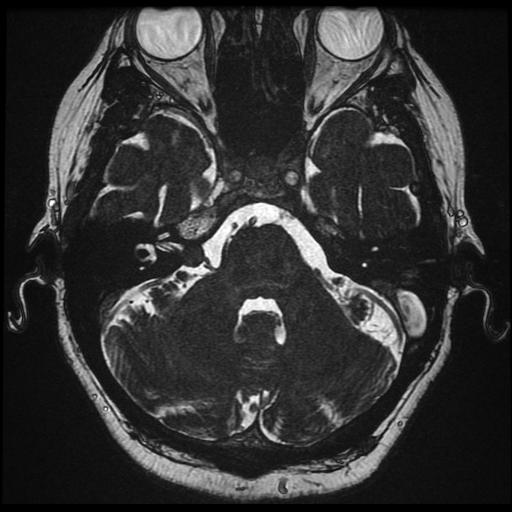
Axial 1.5 T MRI through the temporal bones and posterior fossa of a woman; standard radiological display. The slices are somewhat oblique; heights and depths follow the stack.
High-resolution T2-weighted (FIESTA) image, slice 37/64 from the bottom; slice spacing 0.5 mm.
FINDINGS:
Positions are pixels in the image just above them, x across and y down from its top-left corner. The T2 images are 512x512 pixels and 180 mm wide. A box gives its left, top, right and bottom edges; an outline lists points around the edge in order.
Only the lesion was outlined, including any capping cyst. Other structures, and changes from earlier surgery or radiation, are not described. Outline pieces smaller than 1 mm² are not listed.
On the patient's right side there is an acoustic neuroma (vestibular schwannoma): box (x1=183 y1=244 x2=204 y2=267). Longest in-plane diameter 8.6 mm, perpendicular width 8.2 mm. Compared with the bright fluid it appears gray.
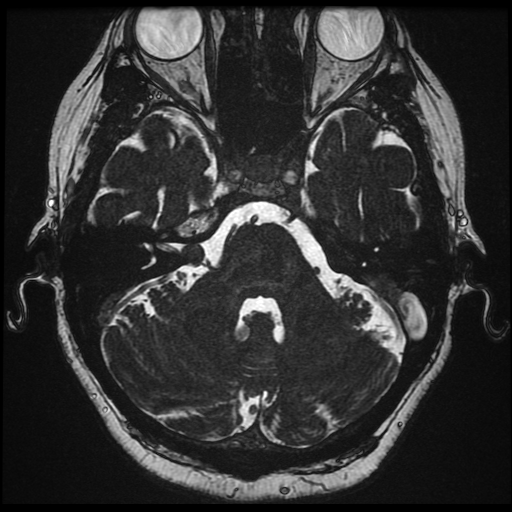
1 mm higher: slice 39/64.
The tumor on this image: box (x1=182 y1=244 x2=204 y2=267). Longest in-plane diameter 8.9 mm, perpendicular width 7.5 mm. Compared with the bright fluid it appears gray.
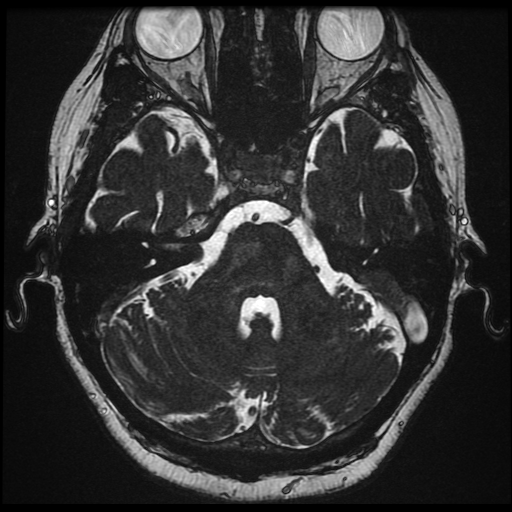
1 mm higher: slice 41/64.
The tumor on this image: box (x1=180 y1=243 x2=202 y2=259). Longest in-plane diameter 8.2 mm, perpendicular width 6.2 mm. This slice clips the upper edge of the tumor.
Summary:
These levels pass through the upper part of the tumor, which is 5 mm tall in all.